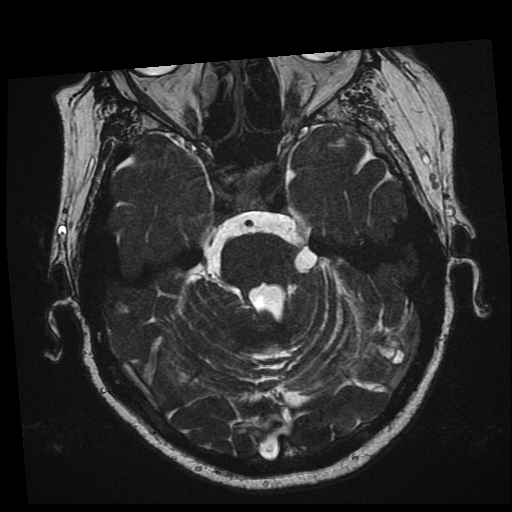
Axial 1.5 T MRI through the temporal bones and posterior fossa of a female patient; standard radiological display.
Slice 54 of 72, heavily T2-weighted 3D FIESTA (0.5 mm spacing, numbered from below).
Findings:
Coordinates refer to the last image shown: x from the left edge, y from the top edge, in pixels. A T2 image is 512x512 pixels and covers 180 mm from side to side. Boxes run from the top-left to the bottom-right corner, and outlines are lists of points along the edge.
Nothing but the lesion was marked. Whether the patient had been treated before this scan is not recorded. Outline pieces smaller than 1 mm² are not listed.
Left vestibular schwannoma: outline [305,247], [297,253], [296,258], [295,258], [295,263], [296,263], [296,266], [299,269], [300,273], [309,274], [317,261], [317,254], [315,252], [313,252], [310,248]. Longest in-plane diameter 9.5 mm, perpendicular width 8.1 mm.
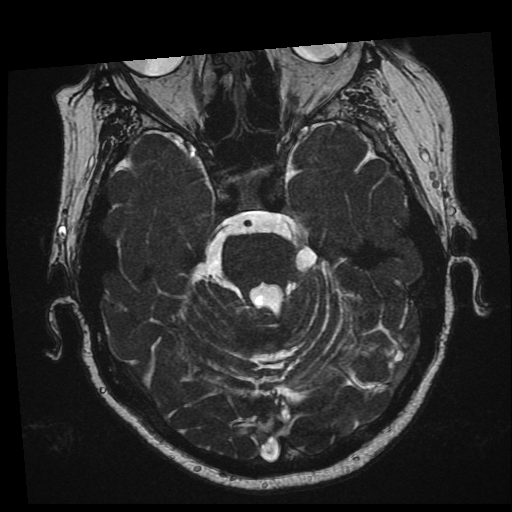
Slice 56 of 72, 1 mm higher.
Tumor: outline [311,247], [306,246], [306,247], [303,247], [300,249], [300,251], [298,253], [298,256], [297,256], [297,259], [296,259], [296,271], [307,271], [309,268], [313,267], [315,265], [315,263], [318,259], [318,255], [311,249]. Longest in-plane diameter 9.9 mm, perpendicular width 7.4 mm.
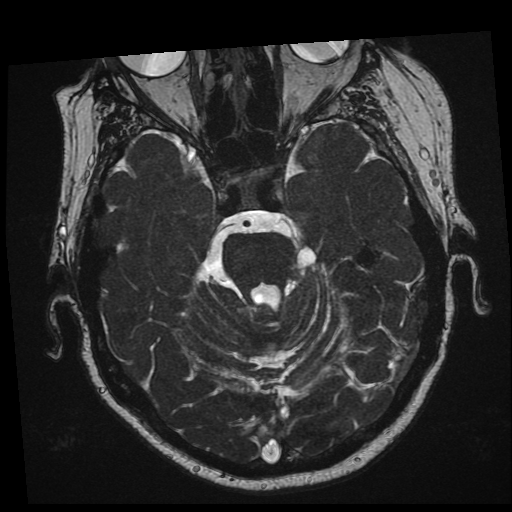
Slice 58 of 72, 1 mm higher.
Tumor: outline [309,246], [305,246], [299,250], [299,253], [297,255], [297,268], [298,269], [304,268], [307,265], [314,264], [317,261], [316,253]. Longest in-plane diameter 8.9 mm, perpendicular width 7.3 mm.
IMPRESSION:
These levels pass through the upper part of the tumor, which is 18 mm tall in all.